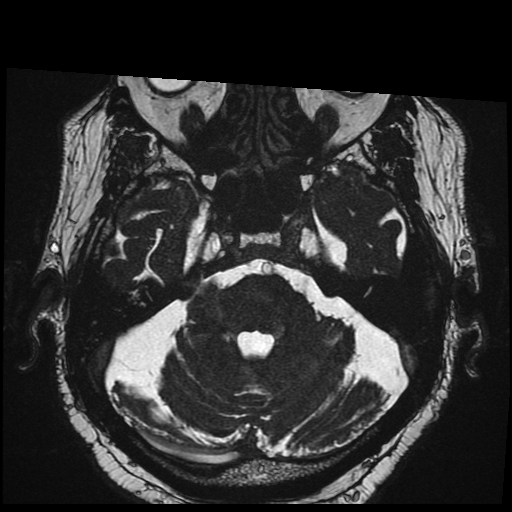
Routine MRI of the internal auditory meatuses and cerebellopontine angles, axial plane, 1.5 T, male patient. The patient's left is on the viewer's right.
FIESTA, slice 43 of 72 (counted upward, 0.5 mm apart).
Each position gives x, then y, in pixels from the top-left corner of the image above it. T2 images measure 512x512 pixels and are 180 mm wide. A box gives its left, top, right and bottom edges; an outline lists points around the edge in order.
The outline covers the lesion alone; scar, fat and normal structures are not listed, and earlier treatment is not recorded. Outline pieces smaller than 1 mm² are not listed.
There is a right-sided vestibular schwannoma, outline [211,281], [202,282], [202,284], [198,287], [196,297], [188,303], [189,317], [193,321], [203,322], [211,319], [216,315], [216,311], [218,309], [218,289], [217,284], [212,283]. On this slice it is 15 mm along its longest axis and 11 mm across. Its signal is lower than that of CSF on this sequence.
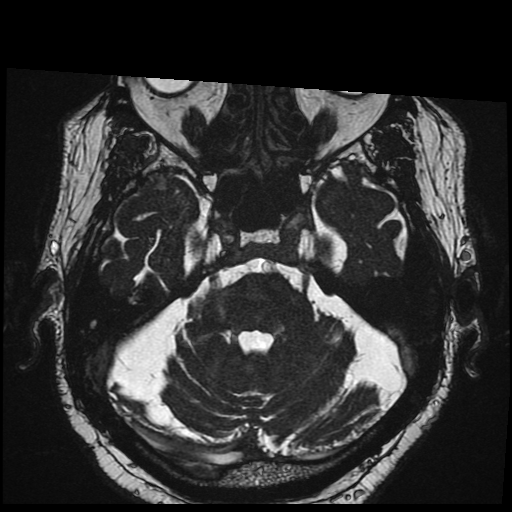
Slice 45 of 72, 1 mm higher.
Schwannoma, outline [210,293], [208,293], [203,298], [196,298], [191,304], [189,304], [188,311], [187,311], [187,319], [189,319], [189,320], [197,319], [197,316], [202,311], [203,307], [208,302], [211,301], [212,295]. On this slice it is 12 mm along its longest axis and 5.5 mm across.
These levels pass through the upper part of a right vestibular schwannoma that spans 12 mm from bottom to top.